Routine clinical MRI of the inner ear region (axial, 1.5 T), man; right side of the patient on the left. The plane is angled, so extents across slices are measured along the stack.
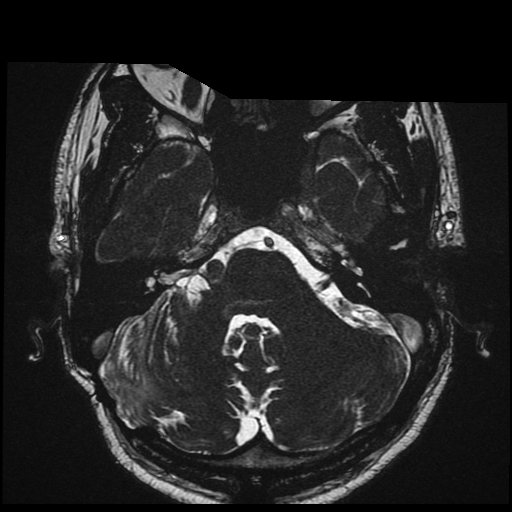
FIESTA, slice 40 of 76 (counted upward, 0.5 mm apart).
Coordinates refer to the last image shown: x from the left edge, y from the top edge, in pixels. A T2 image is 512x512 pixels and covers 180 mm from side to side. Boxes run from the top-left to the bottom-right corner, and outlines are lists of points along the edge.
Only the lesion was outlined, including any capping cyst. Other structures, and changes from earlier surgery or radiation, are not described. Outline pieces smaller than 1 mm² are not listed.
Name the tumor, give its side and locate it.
Vestibular schwannoma on the right, outline (220,260), (209,261), (207,265), (207,279), (201,277), (198,270), (187,270), (184,273), (180,273), (188,279), (186,290), (189,306), (197,306), (201,298), (201,291), (210,289), (211,281), (219,281), (222,278), (224,265). It measures 19 x 13 mm on this slice (longest diameter and the width at right angles to it).
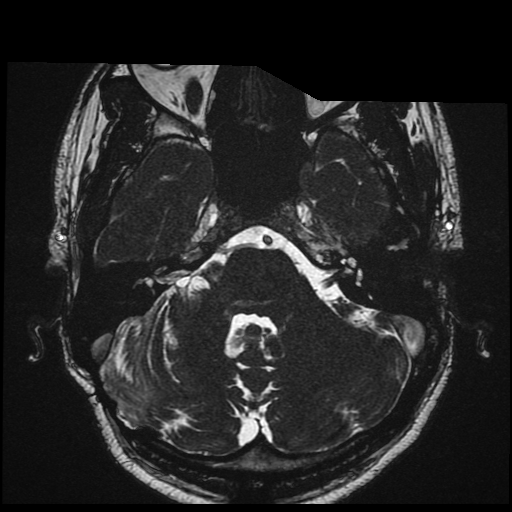
1 mm higher: slice 42/76.
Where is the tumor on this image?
Schwannoma, 2 parts, outline (210,284), (198,276), (192,276), (190,278), (189,283), (188,283), (189,290), (187,293), (187,300), (188,301), (198,300), (200,298), (200,295), (198,294), (198,291), (200,289), (208,289), (210,287); outline (210,261), (207,266), (207,274), (212,278), (220,278), (223,273), (223,265), (217,261).
These levels pass through the upper part of the tumor, which is 14 mm tall in all.